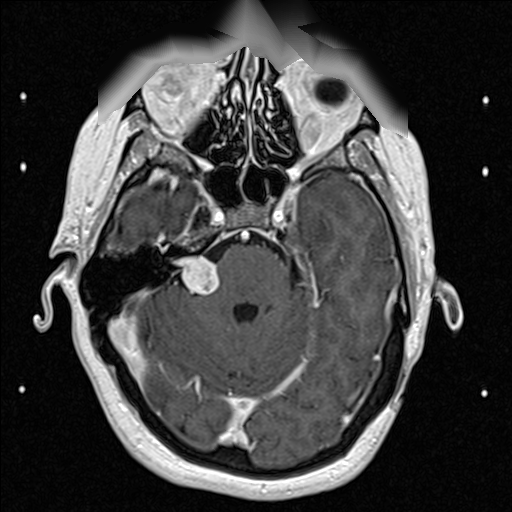
62-year-old woman. Axial 1.5 T MRI through the skull base and posterior fossa, done to plan Gamma Knife treatment; right side of the patient on the left.
Slice 45 of 120, contrast-enhanced T1-weighted 3D gradient-echo (1.5 mm spacing, numbered from below).
FINDINGS:
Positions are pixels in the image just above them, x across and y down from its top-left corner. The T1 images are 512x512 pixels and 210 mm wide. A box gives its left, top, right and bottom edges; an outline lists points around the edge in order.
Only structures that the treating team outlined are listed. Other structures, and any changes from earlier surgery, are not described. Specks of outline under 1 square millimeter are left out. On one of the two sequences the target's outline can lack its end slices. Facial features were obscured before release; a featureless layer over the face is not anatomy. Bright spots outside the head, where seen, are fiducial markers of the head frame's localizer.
On the patient's right side there is a vestibular schwannoma: outline [219,286], [214,292], [207,295], [189,290], [182,278], [182,267], [174,263], [174,261], [184,257], [203,256], [217,266]. Longest in-plane diameter 21 mm, perpendicular width 15 mm. It enhances and is brighter than brain.
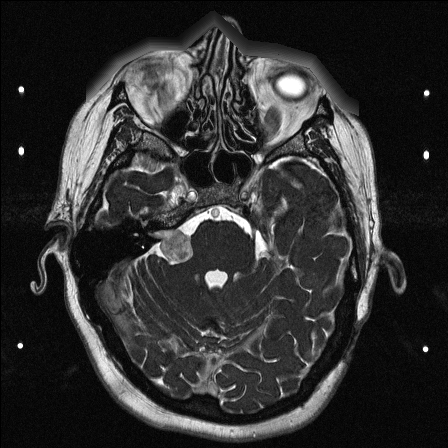
High-resolution T2-weighted (CISS) image at about the same level (slice 33 of 80).
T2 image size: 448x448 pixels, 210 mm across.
Schwannoma, outline [193,256], [189,260], [183,263], [167,259], [160,248], [161,239], [153,236], [153,234], [162,230], [179,229], [191,238]. Longest in-plane diameter 21 mm, perpendicular width 15 mm. It is darker than the cerebrospinal fluid.
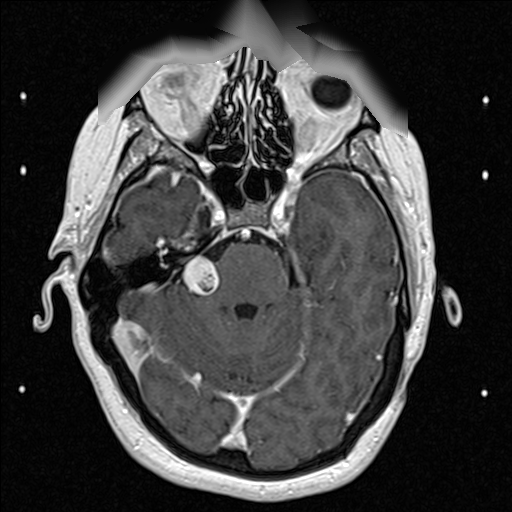
Slice 46 of 120, contrast-enhanced T1-weighted 3D gradient-echo.
Schwannoma, outline [208,295], [198,294], [188,288], [183,276], [185,270], [200,256], [213,263], [219,278], [217,288], [213,292]. Longest in-plane diameter 16 mm, perpendicular width 14 mm.
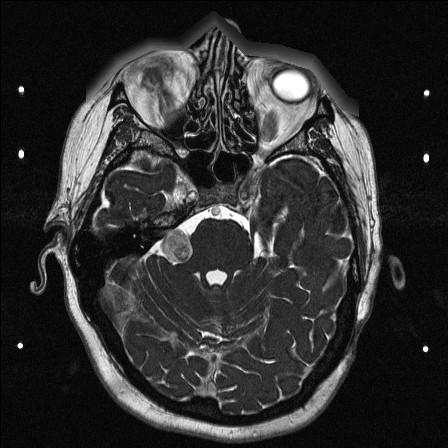
High-resolution T2-weighted (CISS) image at about the same level (slice 34 of 80).
Schwannoma, outline [191,257], [188,261], [183,264], [172,261], [166,257], [163,251], [161,247], [162,241], [175,229], [183,232], [187,235], [193,248]. Longest in-plane diameter 16 mm, perpendicular width 14 mm. Compared with the bright fluid it appears gray.
IMPRESSION:
These levels pass through the middle part of a right vestibular schwannoma that spans 22 mm from bottom to top.